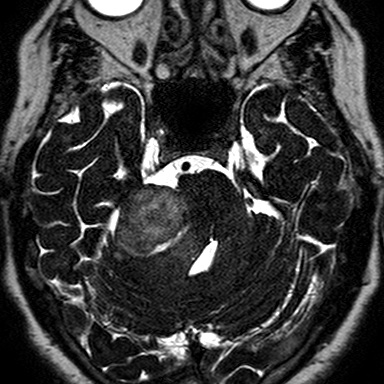
Routine clinical MRI of the inner ear region (axial, 1.5 T), woman; right side of the patient on the left.
Heavily T2-weighted image, slice 57/90 from the bottom; slice spacing 0.6 mm.
FINDINGS:
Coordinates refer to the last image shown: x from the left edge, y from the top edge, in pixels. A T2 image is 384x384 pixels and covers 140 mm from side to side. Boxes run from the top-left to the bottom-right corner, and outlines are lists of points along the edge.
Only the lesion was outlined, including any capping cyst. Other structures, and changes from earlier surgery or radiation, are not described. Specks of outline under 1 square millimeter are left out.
Right vestibular schwannoma: box x1=109, y1=184, x2=191, y2=262. Longest in-plane diameter 34 mm, perpendicular width 23 mm. Compared with the bright fluid it appears gray.
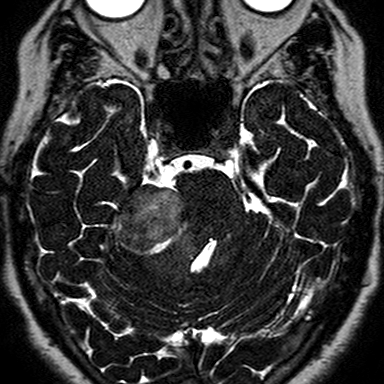
Slice 59 of 90, 1.2 mm higher.
Tumor: box x1=116, y1=184, x2=187, y2=252. Longest in-plane diameter 28 mm, perpendicular width 23 mm.
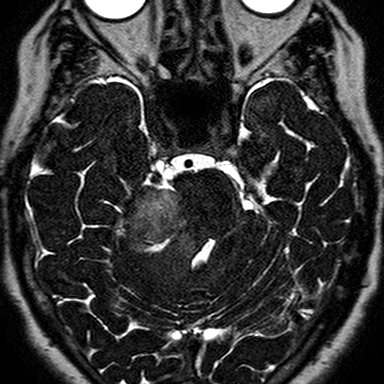
Slice 61 of 90, 1.2 mm higher.
Tumor: box x1=122, y1=187, x2=186, y2=248. Longest in-plane diameter 26 mm, perpendicular width 22 mm. Its signal is lower than that of CSF on this sequence.
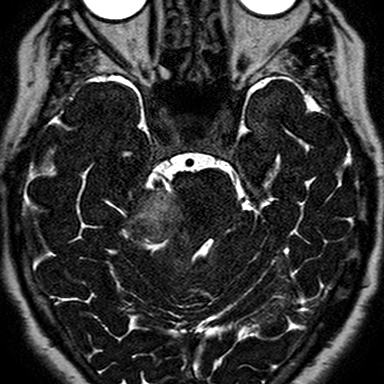
Slice 63 of 90, 1.2 mm higher.
Tumor: box x1=124, y1=186, x2=183, y2=246. Longest in-plane diameter 23 mm, perpendicular width 21 mm.
Impression:
These levels pass through the upper part of the tumor, which is 32 mm tall in all.